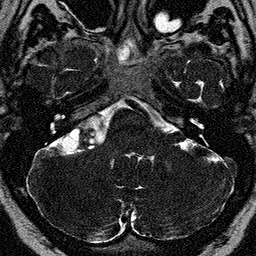
Axial 1 T MRI through the temporal bones and posterior fossa of a male patient; standard radiological display.
Slice 14 of 40, thin-slice T2-weighted (0.8 mm spacing, numbered from below).
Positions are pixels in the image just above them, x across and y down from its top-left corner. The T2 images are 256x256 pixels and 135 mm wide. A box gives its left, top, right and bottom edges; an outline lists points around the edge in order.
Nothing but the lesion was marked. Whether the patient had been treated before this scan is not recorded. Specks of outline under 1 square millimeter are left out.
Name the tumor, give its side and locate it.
Right vestibular schwannoma: box x1=58, y1=114, x2=109, y2=157. Longest in-plane diameter 32 mm, perpendicular width 16 mm.
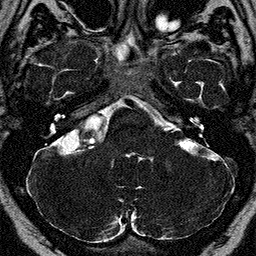
0.8 mm higher: slice 15/40.
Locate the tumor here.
The tumor on this image: box x1=58, y1=113, x2=108, y2=155. Longest in-plane diameter 31 mm, perpendicular width 23 mm.
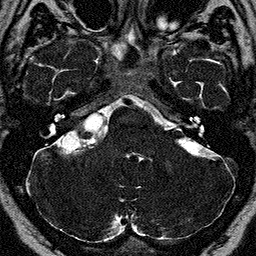
0.8 mm higher: slice 16/40.
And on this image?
The tumor on this image: box x1=57, y1=112, x2=109, y2=154. Longest in-plane diameter 29 mm, perpendicular width 23 mm.
Right vestibular schwannoma, 32 x 16 mm at its widest on T2, 28 mm craniocaudally; volume 7.0 cm³.